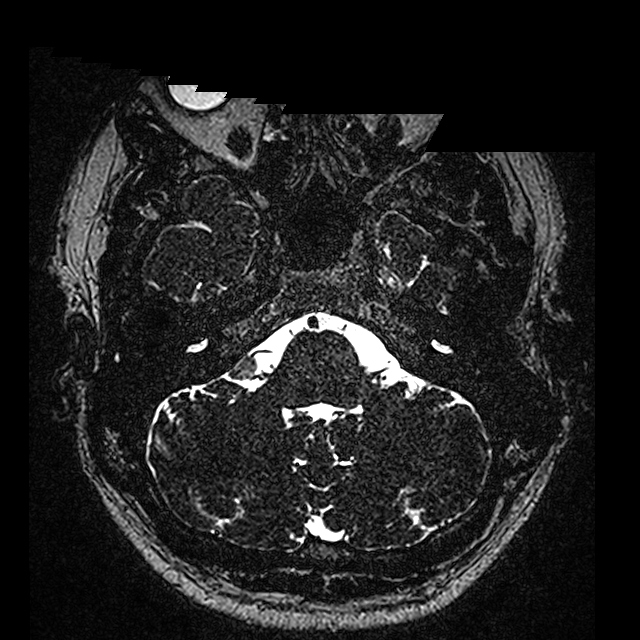
Routine clinical MRI of the inner ear region (axial, 1.5 T), male patient; right side of the patient on the left.
High-resolution T2-weighted (SPACE) image, slice 30/72 from the bottom; slice spacing 0.6 mm.
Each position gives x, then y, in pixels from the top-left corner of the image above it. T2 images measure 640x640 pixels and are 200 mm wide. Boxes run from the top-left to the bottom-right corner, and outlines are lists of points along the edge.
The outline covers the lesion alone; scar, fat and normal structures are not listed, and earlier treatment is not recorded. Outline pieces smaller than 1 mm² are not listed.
On the patient's right side there is a vestibular schwannoma: outline (256 359), (250 359), (250 358), (241 359), (235 365), (233 370), (230 371), (230 376), (232 376), (234 379), (248 379), (248 378), (251 378), (256 373). On this slice it is 9.7 mm along its longest axis and 6.6 mm across. Compared with the bright fluid it appears gray.
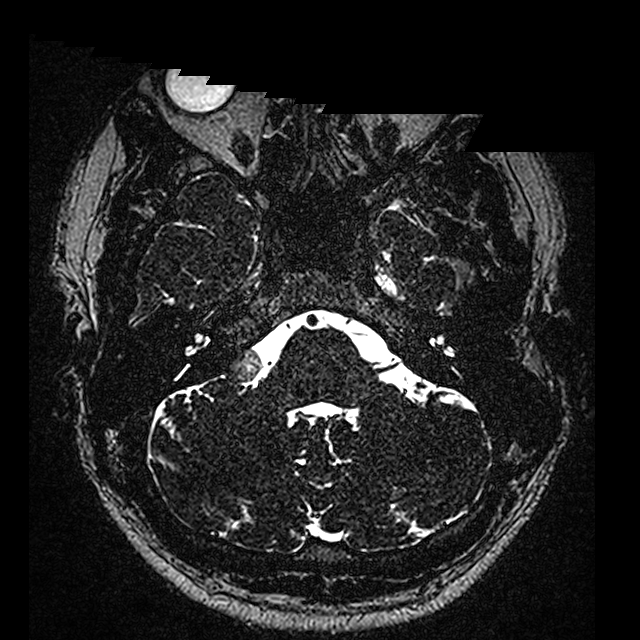
Slice 32 of 72.
Tumor: outline (255 351), (246 350), (245 352), (240 353), (237 357), (232 359), (230 364), (230 379), (233 382), (251 381), (253 378), (256 377), (256 375), (259 372), (261 372), (263 364), (259 355). On this slice it is 12 mm along its longest axis and 9.7 mm across. Its signal is lower than that of CSF on this sequence.
These levels pass through the lower part of a right vestibular schwannoma that spans 11 mm from bottom to top.